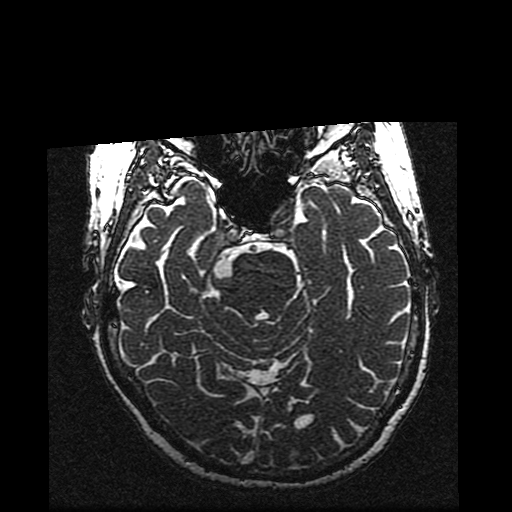
Routine clinical MRI of the inner ear region (axial, 1.5 T), female patient; right side of the patient on the left. The plane is angled, so extents across slices are measured along the stack.
Heavily T2-weighted 3D FIESTA image, slice 92/116 from the bottom; slice spacing 0.4 mm.
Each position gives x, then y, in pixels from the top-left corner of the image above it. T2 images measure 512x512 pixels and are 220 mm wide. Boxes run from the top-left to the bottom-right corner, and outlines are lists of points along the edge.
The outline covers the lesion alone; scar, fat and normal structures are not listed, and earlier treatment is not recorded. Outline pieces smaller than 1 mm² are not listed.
On the patient's right side there is an acoustic neuroma (vestibular schwannoma): box [213, 260, 237, 288]. Longest in-plane diameter 14 mm, perpendicular width 13 mm.
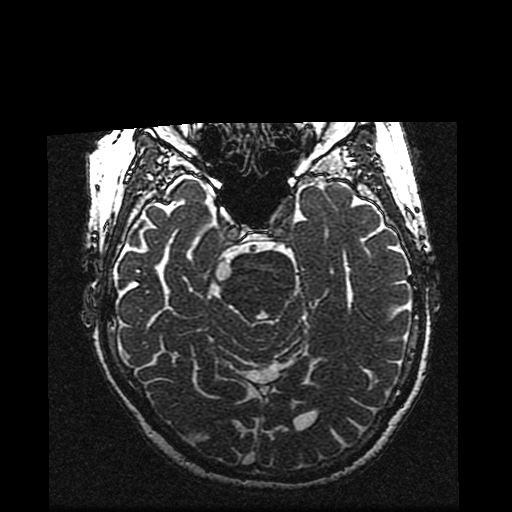
1.2 mm higher: slice 95/116.
Schwannoma, box [214, 260, 232, 282]. Longest in-plane diameter 9.9 mm, perpendicular width 7.8 mm.
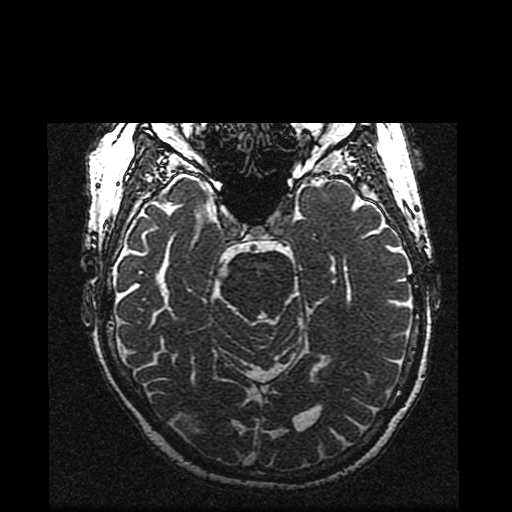
1.2 mm higher: slice 98/116.
Schwannoma, box [215, 263, 230, 280]. Longest in-plane diameter 7.8 mm, perpendicular width 6.9 mm. It is darker than the cerebrospinal fluid.
These levels pass through the upper part of the tumor, which is 22 mm tall in all.